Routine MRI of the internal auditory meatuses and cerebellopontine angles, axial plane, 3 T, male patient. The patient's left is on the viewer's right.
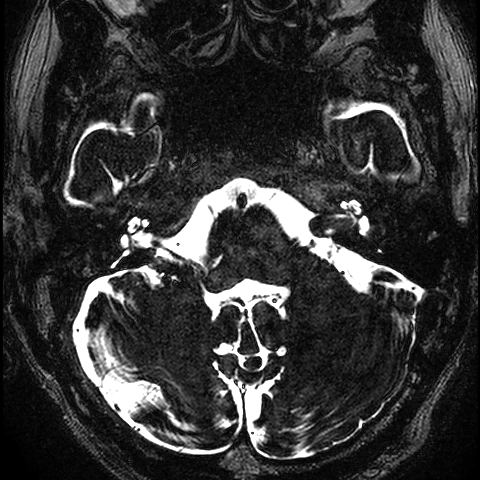
Slice 20 of 40, heavily T2-weighted (0.5 mm spacing, numbered from below).
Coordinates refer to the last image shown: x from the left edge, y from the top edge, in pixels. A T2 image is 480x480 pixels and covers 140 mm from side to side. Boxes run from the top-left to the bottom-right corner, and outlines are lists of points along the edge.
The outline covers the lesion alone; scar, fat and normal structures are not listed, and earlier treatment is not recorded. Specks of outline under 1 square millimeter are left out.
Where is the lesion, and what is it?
Left vestibular schwannoma: outline (x=352, y=220), (x=349, y=217), (x=343, y=215), (x=336, y=215), (x=336, y=214), (x=333, y=214), (x=331, y=216), (x=318, y=215), (x=311, y=219), (x=310, y=230), (x=313, y=235), (x=325, y=238), (x=333, y=234), (x=338, y=234), (x=350, y=230), (x=352, y=226). Longest in-plane diameter 12 mm, perpendicular width 7 mm. Compared with the bright fluid it appears gray.
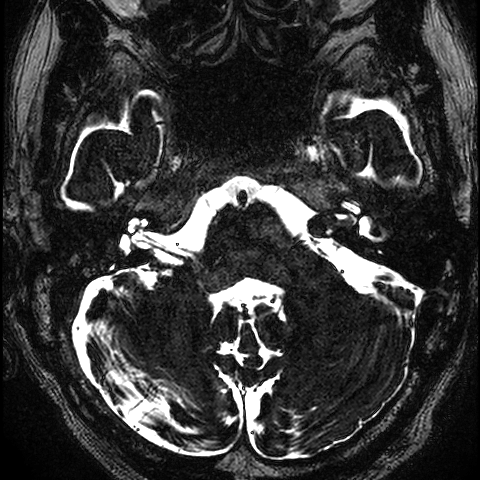
Slice 22 of 40, 1 mm higher.
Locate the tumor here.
Tumor: outline (x=353, y=219), (x=351, y=216), (x=348, y=216), (x=346, y=214), (x=316, y=215), (x=308, y=221), (x=309, y=234), (x=315, y=238), (x=325, y=238), (x=327, y=236), (x=331, y=236), (x=336, y=232), (x=344, y=231), (x=352, y=227). Longest in-plane diameter 14 mm, perpendicular width 7.2 mm. Compared with the bright fluid it appears gray.
These levels pass through the middle part of a left vestibular schwannoma that spans 8 mm from bottom to top.